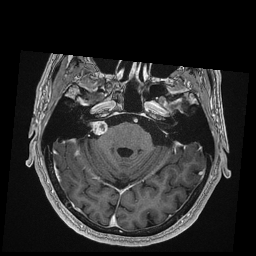
Routine MRI of the internal auditory meatuses and cerebellopontine angles, axial plane, 1.5 T, male patient. The patient's left is on the viewer's right.
Slice 37 of 116, post-gadolinium T1-weighted (1.5 mm spacing, numbered from below).
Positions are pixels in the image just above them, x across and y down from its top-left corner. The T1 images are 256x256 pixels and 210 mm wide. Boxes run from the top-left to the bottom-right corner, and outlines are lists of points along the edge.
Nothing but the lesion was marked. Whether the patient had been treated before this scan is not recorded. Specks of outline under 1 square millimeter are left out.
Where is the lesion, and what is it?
There is a right-sided vestibular schwannoma (acoustic neuroma), outline [89, 122], [89, 124], [91, 125], [92, 133], [96, 136], [103, 135], [108, 130], [108, 124], [105, 121], [92, 121], [92, 122]. It measures 17 x 14 mm on this slice (longest diameter and the width at right angles to it). The enhancement is patchy, and part of the lesion stays darker.
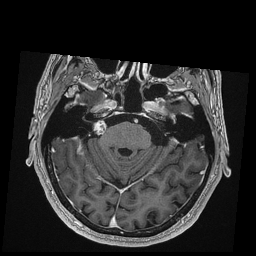
Slice 38 of 116, 1.5 mm higher.
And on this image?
The tumor on this image: outline [98, 120], [98, 121], [94, 122], [94, 124], [93, 124], [93, 132], [96, 135], [103, 135], [106, 131], [107, 125], [106, 125], [105, 121]. It measures 14 x 12 mm on this slice (longest diameter and the width at right angles to it).
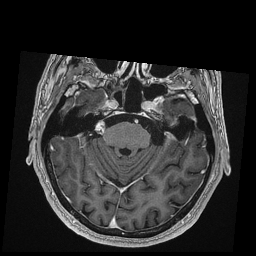
Slice 39 of 116, 1.5 mm higher.
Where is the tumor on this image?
The tumor on this image: outline [100, 120], [97, 122], [97, 124], [95, 126], [95, 131], [97, 132], [97, 134], [103, 135], [106, 130], [106, 125], [103, 120]. It measures 13 x 9.4 mm on this slice (longest diameter and the width at right angles to it).
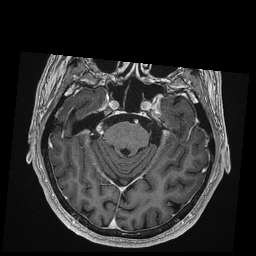
Slice 40 of 116, 1.5 mm higher.
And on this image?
The tumor on this image: outline [100, 121], [100, 123], [97, 124], [96, 130], [97, 130], [98, 134], [103, 135], [104, 131], [105, 131], [105, 124], [103, 121]. It measures 12 x 8.1 mm on this slice (longest diameter and the width at right angles to it). The enhancement is patchy, and part of the lesion stays darker.
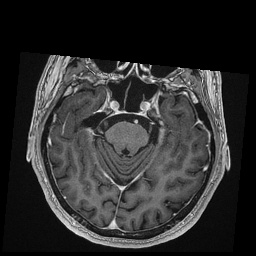
Slice 41 of 116, 1.5 mm higher.
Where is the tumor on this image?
The tumor on this image: box left=97, top=125, right=104, bottom=135. It measures 9 x 4.6 mm on this slice (longest diameter and the width at right angles to it). This is the highest slice with a tumor outline.
These levels pass through the upper part of the tumor, which is 16 mm tall in all.